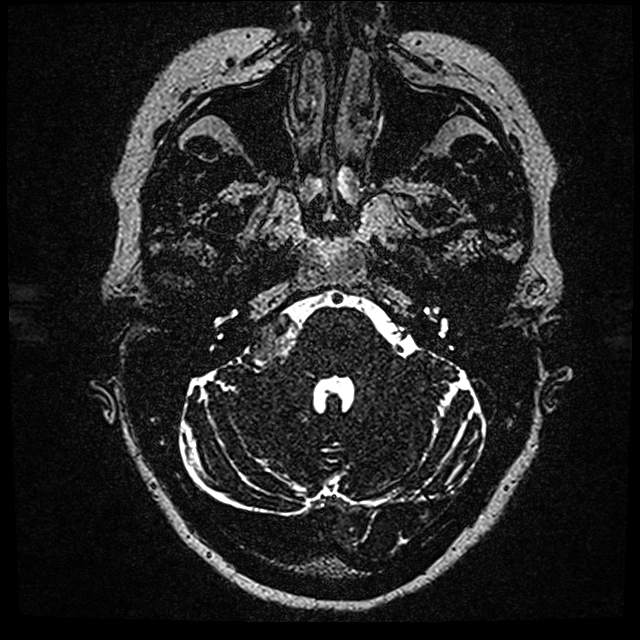
Routine clinical MRI of the inner ear region (axial, 1.5 T), female patient; right side of the patient on the left.
Slice 32 of 72, heavily T2-weighted (0.6 mm spacing, numbered from below).
Findings:
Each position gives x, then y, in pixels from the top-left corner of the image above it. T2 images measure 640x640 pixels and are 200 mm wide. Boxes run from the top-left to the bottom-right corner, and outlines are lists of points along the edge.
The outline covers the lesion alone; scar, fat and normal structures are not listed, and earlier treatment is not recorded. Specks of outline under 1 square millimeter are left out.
There is a right-sided vestibular schwannoma (acoustic neuroma), outline [289,316], [280,314], [272,316], [254,334], [252,342], [248,346], [248,357], [260,370], [277,368], [295,350], [298,327]. On this slice it is 19 mm along its longest axis and 14 mm across. Its signal is lower than that of CSF on this sequence.
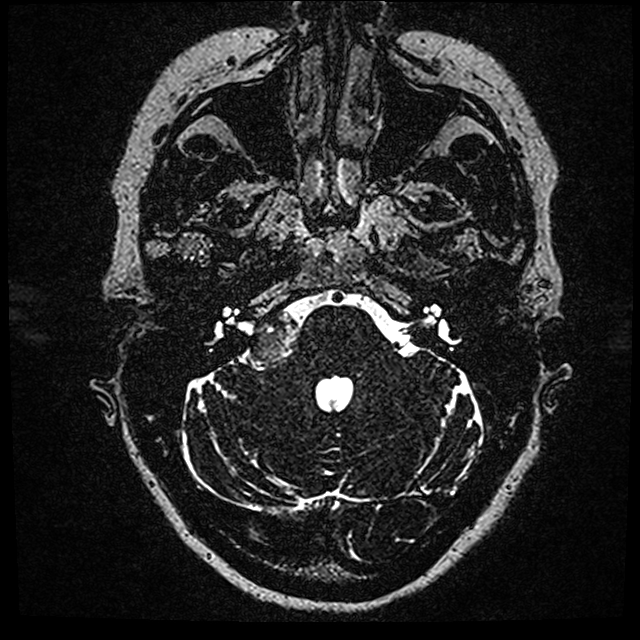
Slice 34 of 72, 1.2 mm higher.
The tumor on this image: outline [289,314], [279,312], [263,323], [256,324], [255,335], [251,339], [253,359], [259,366], [265,368], [278,367], [283,364], [298,344], [301,329], [297,321]. On this slice it is 19 mm along its longest axis and 14 mm across.
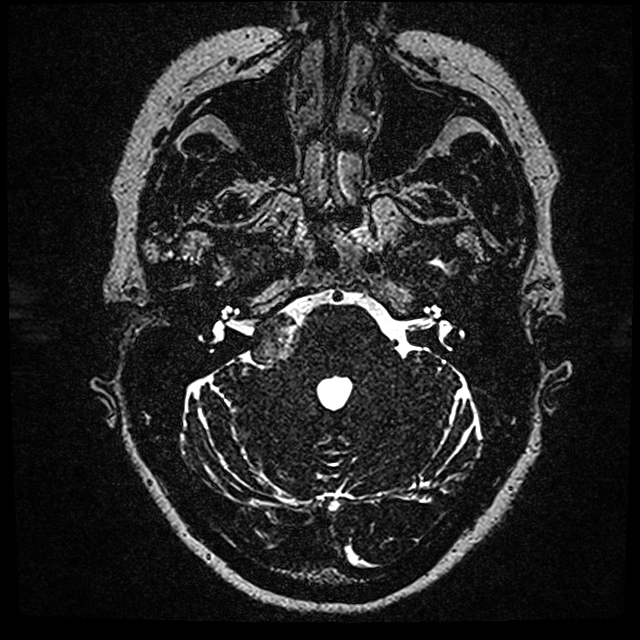
Slice 36 of 72, 1.2 mm higher.
The tumor on this image: outline [289,314], [269,315], [262,321], [256,322], [252,338], [251,357], [258,364], [263,366], [277,365], [291,359], [297,352], [302,338]. On this slice it is 18 mm along its longest axis and 16 mm across. Its signal is lower than that of CSF on this sequence.
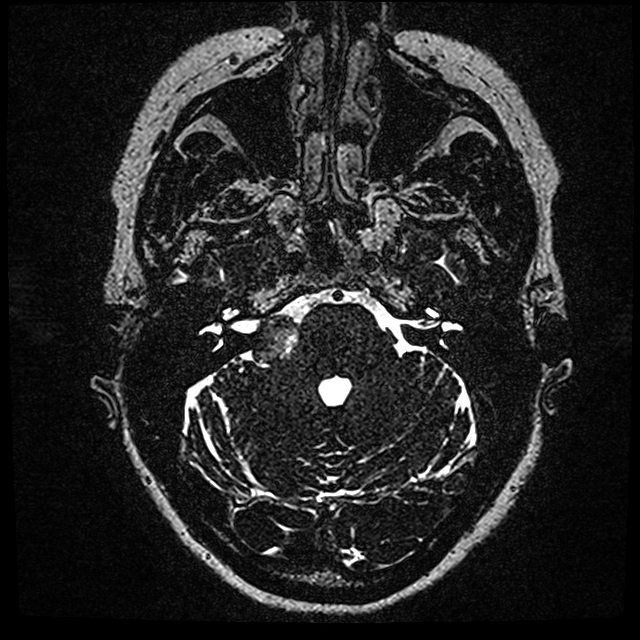
Slice 38 of 72, 1.2 mm higher.
The tumor on this image: outline [296,322], [290,317], [274,315], [263,320], [251,339], [251,357], [253,360], [287,362], [290,355], [302,342], [302,334]. On this slice it is 18 mm along its longest axis and 15 mm across. It is darker than the cerebrospinal fluid.
Impression:
These levels pass through the middle part of a right vestibular schwannoma (acoustic neuroma) that spans 15 mm from bottom to top.